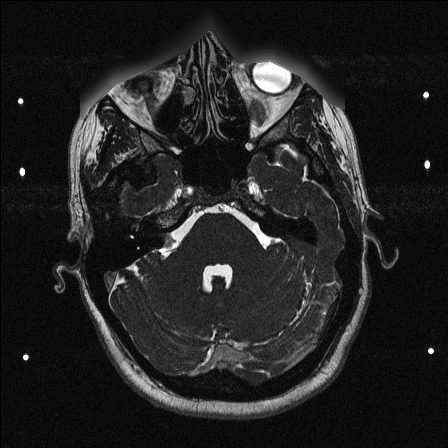
MRI through the posterior fossa, axial plane, 1.5 T. 48-year-old woman; planning study for stereotactic radiosurgery. Anterior is up and the patient's left is on the viewer's right.
Slice 36 of 80, thin-slice T2-weighted CISS (1 mm spacing, numbered from below).
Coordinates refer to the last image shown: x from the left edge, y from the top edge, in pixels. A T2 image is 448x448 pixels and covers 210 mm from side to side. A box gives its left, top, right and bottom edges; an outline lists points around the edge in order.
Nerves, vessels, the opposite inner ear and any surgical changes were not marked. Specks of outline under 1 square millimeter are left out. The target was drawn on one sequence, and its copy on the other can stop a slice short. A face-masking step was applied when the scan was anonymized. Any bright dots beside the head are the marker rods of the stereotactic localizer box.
Right vestibular schwannoma: box [163, 234, 173, 248]. On this slice it is 6.4 mm along its longest axis and 5.1 mm across.
This level passes through the upper part of a right vestibular schwannoma that spans 9 mm from bottom to top.